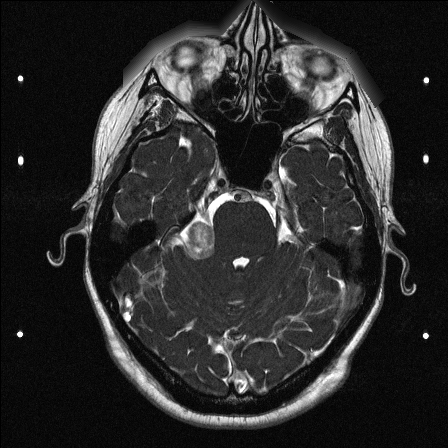
Axial MRI of the head at 1.5 T in a 45-year-old female patient, acquired for Gamma Knife radiosurgery planning. The patient's right is on the left of the image.
Heavily T2-weighted 3D CISS image, slice 34/80 from the bottom; slice spacing 1.5 mm.
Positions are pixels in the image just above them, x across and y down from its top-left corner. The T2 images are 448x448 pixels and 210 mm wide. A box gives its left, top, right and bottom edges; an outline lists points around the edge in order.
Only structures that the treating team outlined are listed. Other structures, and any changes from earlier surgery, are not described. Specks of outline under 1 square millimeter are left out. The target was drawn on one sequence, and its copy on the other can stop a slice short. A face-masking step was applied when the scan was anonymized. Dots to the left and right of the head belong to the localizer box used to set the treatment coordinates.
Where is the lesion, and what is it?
There is a right-sided vestibular schwannoma (acoustic neuroma), outline [201, 259], [191, 257], [185, 248], [188, 231], [196, 222], [208, 225], [214, 231], [215, 235], [213, 254]. Longest in-plane diameter 18 mm, perpendicular width 14 mm. Compared with the bright fluid it appears gray.
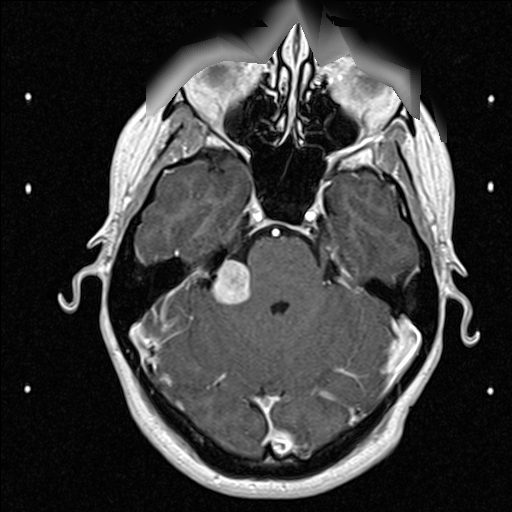
Nearly the same level, contrast-enhanced T1-weighted 3D gradient-echo, slice 38/120.
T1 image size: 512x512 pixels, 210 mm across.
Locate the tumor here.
Schwannoma, outline [217, 301], [211, 291], [217, 277], [217, 272], [225, 260], [234, 260], [244, 265], [250, 274], [249, 298], [237, 304], [226, 304]. Longest in-plane diameter 19 mm, perpendicular width 17 mm. Enhancement is strong and mostly uniform.
This level passes through the upper part of a right vestibular schwannoma (acoustic neuroma) that spans 20 mm from bottom to top.